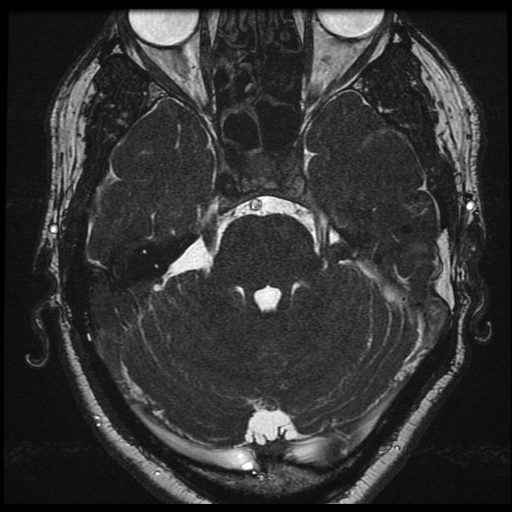
Axial 1.5 T MRI through the temporal bones and posterior fossa of a male patient; standard radiological display.
High-resolution T2-weighted (FIESTA) image, slice 45/64 from the bottom; slice spacing 0.5 mm.
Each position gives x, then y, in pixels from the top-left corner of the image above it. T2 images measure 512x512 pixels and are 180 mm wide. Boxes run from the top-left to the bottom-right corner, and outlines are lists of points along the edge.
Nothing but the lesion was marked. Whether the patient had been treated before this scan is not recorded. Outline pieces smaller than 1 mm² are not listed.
On the patient's left side there is a vestibular schwannoma: box left=325, top=241, right=354, bottom=264. It measures 10 x 9 mm on this slice (longest diameter and the width at right angles to it). It is darker than the cerebrospinal fluid.
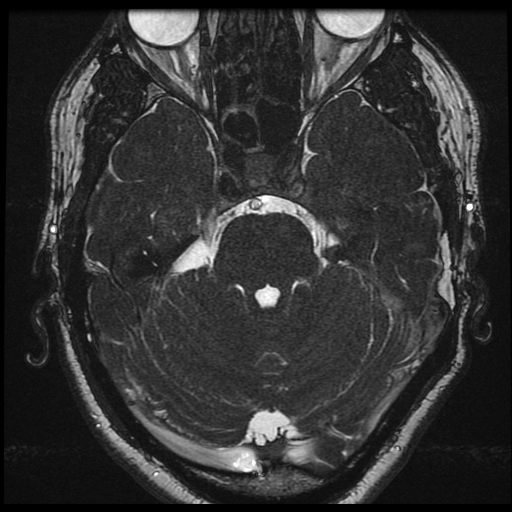
Slice 47 of 64, 1 mm higher.
Schwannoma, box left=321, top=245, right=347, bottom=265. It measures 9.7 x 7.3 mm on this slice (longest diameter and the width at right angles to it). Its signal is lower than that of CSF on this sequence.
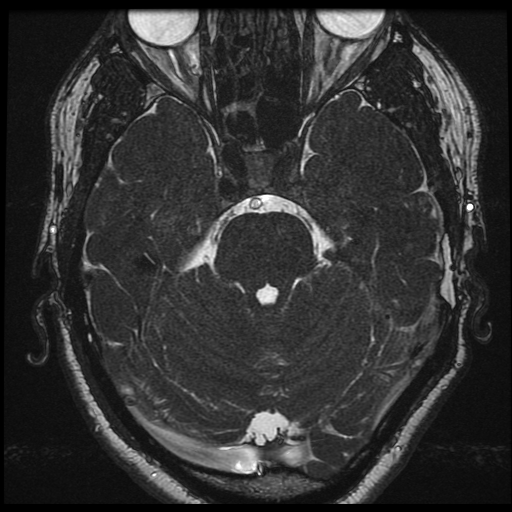
Slice 49 of 64, 1 mm higher.
Schwannoma, box left=323, top=250, right=337, bottom=262. It measures 5.8 x 3.8 mm on this slice (longest diameter and the width at right angles to it).
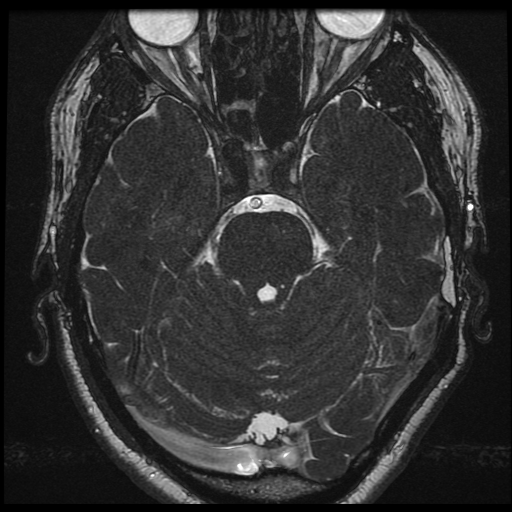
Slice 51 of 64, 1 mm higher.
Schwannoma, box left=324, top=251, right=332, bottom=257. It measures 3.3 x 2.7 mm on this slice (longest diameter and the width at right angles to it). This is the highest slice with a tumor outline.
These levels pass through the upper part of the tumor, which is 13 mm tall in all.